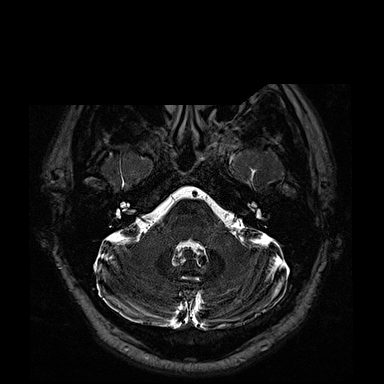
Axial 3 T MRI through the temporal bones and posterior fossa of a male patient; standard radiological display.
High-resolution T2-weighted (SPACE) image, slice 23/56 from the bottom; slice spacing 0.6 mm.
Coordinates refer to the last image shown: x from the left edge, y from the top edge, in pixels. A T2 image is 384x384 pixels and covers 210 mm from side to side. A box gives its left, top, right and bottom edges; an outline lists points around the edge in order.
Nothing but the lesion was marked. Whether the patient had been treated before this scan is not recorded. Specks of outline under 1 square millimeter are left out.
On the patient's left side there is a vestibular schwannoma: box left=239, top=209, right=249, bottom=216. On this slice it is 5.8 mm along its longest axis and 4.1 mm across.
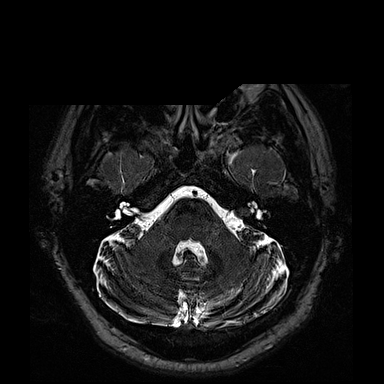
Slice 25 of 56, 1.1 mm higher.
Schwannoma, outline [236, 210], [236, 215], [238, 217], [248, 218], [251, 215], [250, 209], [247, 207], [241, 207]. On this slice it is 8.6 mm along its longest axis and 6.6 mm across. Compared with the bright fluid it appears gray.
These levels pass through the lower part of a left vestibular schwannoma that spans 8.2 mm from bottom to top.